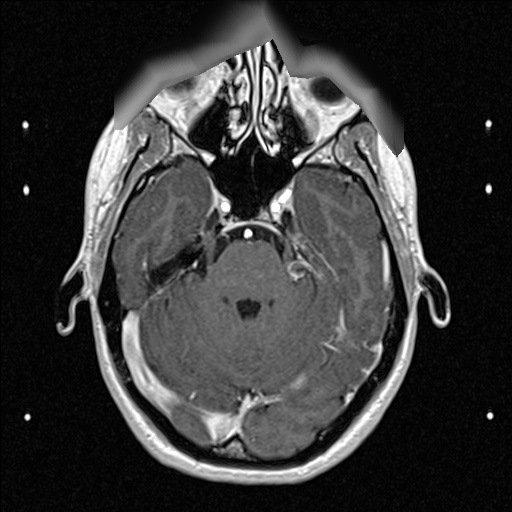
Stereotactic planning MRI (1.5 T), axial, 33-year-old woman. Standard radiological display.
Slice 40 of 120, contrast-enhanced T1-weighted 3D gradient-echo (1.5 mm spacing, numbered from below).
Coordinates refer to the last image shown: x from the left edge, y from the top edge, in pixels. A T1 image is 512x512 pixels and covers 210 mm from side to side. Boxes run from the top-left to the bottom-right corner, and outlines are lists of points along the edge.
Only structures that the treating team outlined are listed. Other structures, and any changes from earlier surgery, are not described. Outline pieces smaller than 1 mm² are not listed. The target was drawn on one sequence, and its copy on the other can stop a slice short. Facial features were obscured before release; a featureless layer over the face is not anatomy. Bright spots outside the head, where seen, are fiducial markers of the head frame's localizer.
Left vestibular schwannoma (acoustic neuroma): outline (298, 261), (303, 264), (306, 267), (306, 274), (302, 278), (294, 278), (289, 274), (287, 270), (287, 266), (292, 261). Longest in-plane diameter 8.3 mm, perpendicular width 7.1 mm. A large part of the lesion stays dark after contrast.
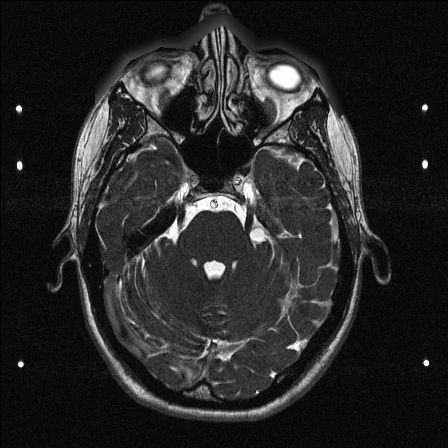
Nearly the same level, CISS, slice 24/80.
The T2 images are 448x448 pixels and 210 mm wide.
Schwannoma, outline (264, 239), (261, 242), (254, 242), (250, 239), (248, 235), (248, 232), (252, 228), (258, 227), (265, 233). Longest in-plane diameter 8.3 mm, perpendicular width 7.2 mm.
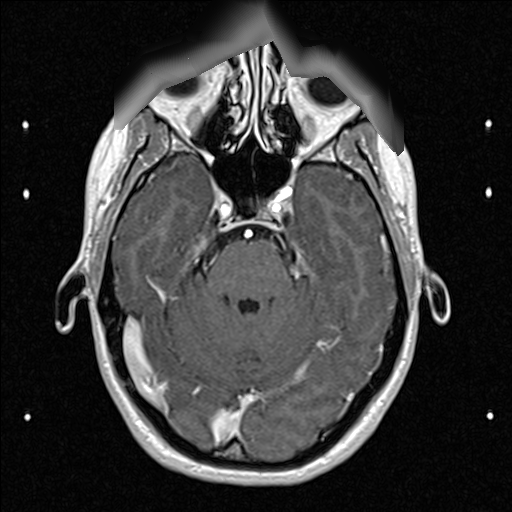
Contrast-enhanced T1-weighted 3D gradient-echo, one slice higher (41/120).
Schwannoma, box [290, 264, 301, 275]. Longest in-plane diameter 5.3 mm, perpendicular width 4.6 mm. This slice clips the upper edge of the tumor.
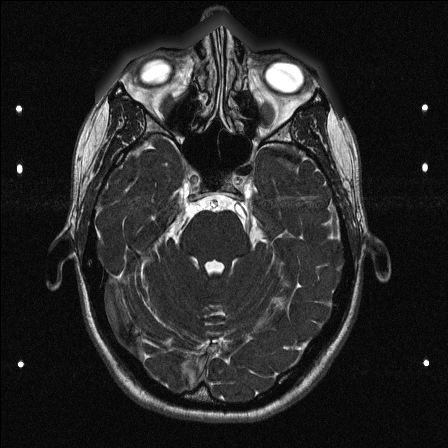
Nearly the same level, CISS, slice 25/80.
Schwannoma, box [251, 230, 261, 240]. Longest in-plane diameter 5.3 mm, perpendicular width 4.7 mm.
These levels pass through the upper part of the tumor, which is 15 mm tall in all.